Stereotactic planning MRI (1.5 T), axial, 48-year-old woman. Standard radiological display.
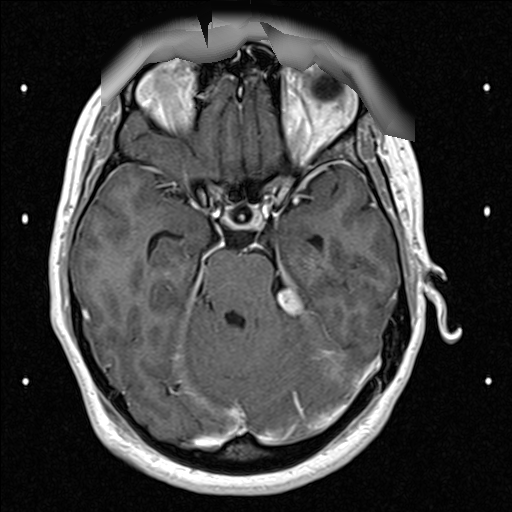
Post-gadolinium T1-weighted image, slice 51/120 from the bottom; slice spacing 1.5 mm.
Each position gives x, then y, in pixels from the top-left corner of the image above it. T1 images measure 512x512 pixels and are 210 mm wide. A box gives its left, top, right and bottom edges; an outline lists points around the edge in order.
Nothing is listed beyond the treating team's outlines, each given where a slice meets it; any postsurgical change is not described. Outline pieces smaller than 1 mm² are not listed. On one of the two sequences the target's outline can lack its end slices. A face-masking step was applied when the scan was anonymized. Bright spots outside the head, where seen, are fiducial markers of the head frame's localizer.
There is a left-sided vestibular schwannoma, box {"x1": 277, "y1": 288, "x2": 299, "y2": 311}. Longest in-plane diameter 10 mm, perpendicular width 8.6 mm. Enhancement is strong and mostly uniform.
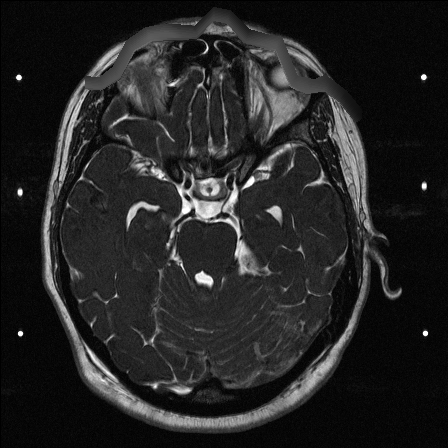
Nearly the same level, thin-slice T2-weighted CISS, slice 48/80.
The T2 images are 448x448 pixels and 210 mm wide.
The tumor on this image: box {"x1": 242, "y1": 253, "x2": 259, "y2": 271}. Longest in-plane diameter 9 mm, perpendicular width 7.8 mm. Compared with the bright fluid it appears gray.
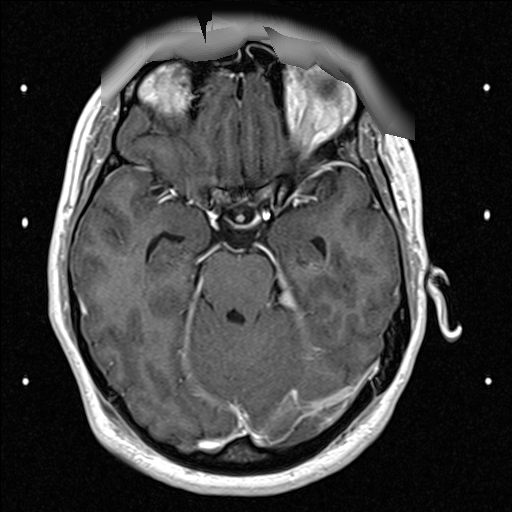
Slice 52 of 120, post-gadolinium T1-weighted.
The tumor on this image: box {"x1": 282, "y1": 292, "x2": 295, "y2": 307}. Longest in-plane diameter 6.4 mm, perpendicular width 4.8 mm. It is bright after contrast. This slice clips the upper edge of the tumor.
These levels pass through the upper part of the tumor, which is 26 mm tall in all.